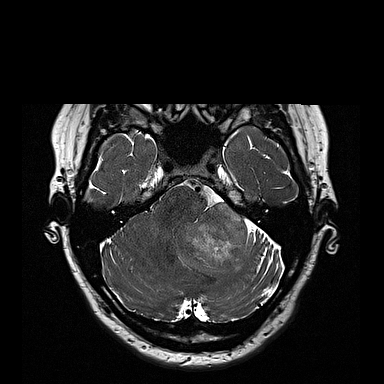
Routine MRI of the internal auditory meatuses and cerebellopontine angles, axial plane, 3 T, woman. The patient's left is on the viewer's right.
T2-weighted 3D SPACE, slice 45 of 80 (counted upward, 0.5 mm apart).
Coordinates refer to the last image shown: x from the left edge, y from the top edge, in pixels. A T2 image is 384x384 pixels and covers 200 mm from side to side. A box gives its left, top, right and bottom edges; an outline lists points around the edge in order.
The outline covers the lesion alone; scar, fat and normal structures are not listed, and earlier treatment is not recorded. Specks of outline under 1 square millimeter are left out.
On the patient's left side there is an acoustic neuroma (vestibular schwannoma): box x1=185, y1=203, x2=247, y2=268. Longest in-plane diameter 34 mm, perpendicular width 32 mm. Its signal is lower than that of CSF on this sequence.
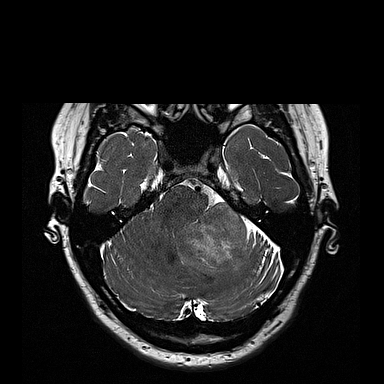
Slice 47 of 80.
The tumor on this image: box x1=187, y1=202, x2=248, y2=267. Longest in-plane diameter 35 mm, perpendicular width 34 mm. Its signal is lower than that of CSF on this sequence.
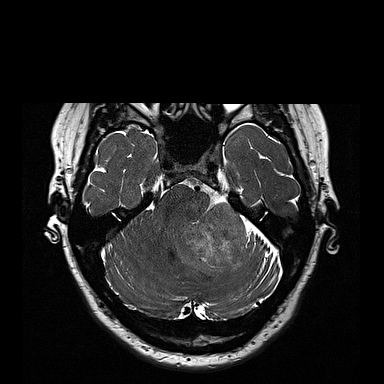
Slice 49 of 80.
The tumor on this image: box x1=182, y1=202, x2=247, y2=266. Longest in-plane diameter 35 mm, perpendicular width 32 mm. It is darker than the cerebrospinal fluid.
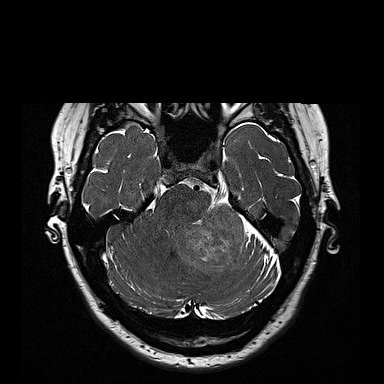
Slice 51 of 80.
The tumor on this image: box x1=181, y1=205, x2=245, y2=266. Longest in-plane diameter 34 mm, perpendicular width 32 mm. Compared with the bright fluid it appears gray.
These levels pass through the middle part of a left acoustic neuroma (vestibular schwannoma) that spans 35 mm from bottom to top.